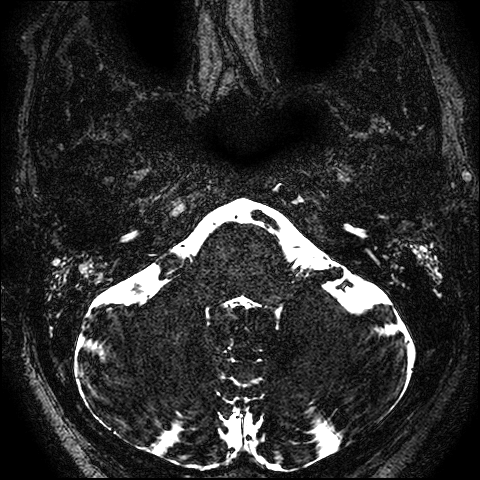
Routine MRI of the internal auditory meatuses and cerebellopontine angles, axial plane, 3 T, man. The patient's left is on the viewer's right.
T2-weighted 3D DRIVE image, slice 14/45 from the bottom; slice spacing 0.4 mm.
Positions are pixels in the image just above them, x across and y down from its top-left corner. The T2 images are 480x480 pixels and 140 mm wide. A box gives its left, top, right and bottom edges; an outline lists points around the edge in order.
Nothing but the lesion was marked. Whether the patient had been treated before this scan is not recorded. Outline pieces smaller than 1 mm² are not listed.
Vestibular schwannoma on the right, outline (x=176, y=254), (x=170, y=254), (x=166, y=257), (x=160, y=258), (x=158, y=260), (x=158, y=264), (x=160, y=266), (x=160, y=279), (x=161, y=280), (x=165, y=280), (x=168, y=276), (x=170, y=276), (x=172, y=273), (x=179, y=270), (x=179, y=268), (x=181, y=267), (x=181, y=259), (x=179, y=259), (x=179, y=257). It measures 8.7 x 6.8 mm on this slice (longest diameter and the width at right angles to it). It is darker than the cerebrospinal fluid.
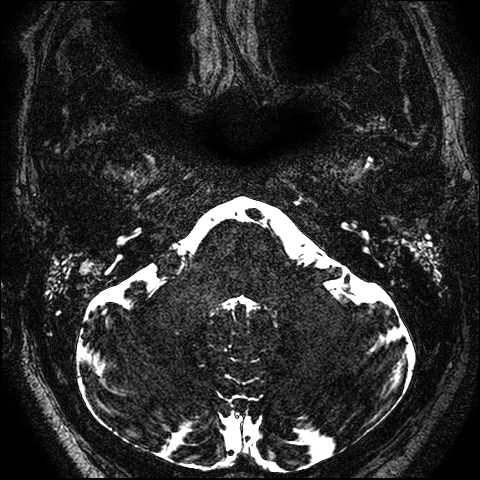
Slice 17 of 45.
Tumor: outline (x=176, y=251), (x=174, y=251), (x=174, y=250), (x=166, y=251), (x=158, y=258), (x=158, y=276), (x=159, y=277), (x=161, y=277), (x=161, y=278), (x=171, y=278), (x=177, y=274), (x=177, y=272), (x=179, y=270), (x=179, y=267), (x=181, y=265), (x=181, y=258), (x=179, y=257), (x=178, y=253). It measures 9 x 7.1 mm on this slice (longest diameter and the width at right angles to it). Compared with the bright fluid it appears gray.
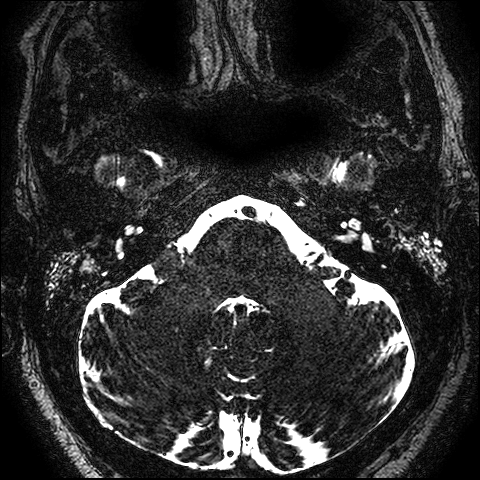
Slice 20 of 45.
Tumor: outline (x=176, y=247), (x=173, y=247), (x=173, y=248), (x=165, y=247), (x=157, y=255), (x=156, y=259), (x=154, y=260), (x=154, y=273), (x=158, y=278), (x=160, y=279), (x=170, y=278), (x=178, y=272), (x=181, y=266), (x=181, y=257). It measures 10 x 7.8 mm on this slice (longest diameter and the width at right angles to it).
These levels pass through the lower part of a right vestibular schwannoma that spans 9.2 mm from bottom to top.